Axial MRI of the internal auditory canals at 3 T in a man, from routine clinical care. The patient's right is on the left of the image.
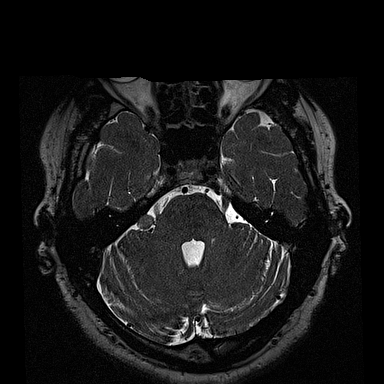
Heavily T2-weighted image, slice 40/56 from the bottom; slice spacing 0.5 mm.
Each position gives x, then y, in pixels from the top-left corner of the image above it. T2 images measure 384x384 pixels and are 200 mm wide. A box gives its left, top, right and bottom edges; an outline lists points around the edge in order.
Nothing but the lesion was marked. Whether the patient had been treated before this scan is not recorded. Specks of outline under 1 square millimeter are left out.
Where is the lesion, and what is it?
Acoustic neuroma (vestibular schwannoma) on the right, box {"x1": 138, "y1": 214, "x2": 155, "y2": 230}. On this slice it is 9.6 mm along its longest axis and 7.8 mm across. Compared with the bright fluid it appears gray.
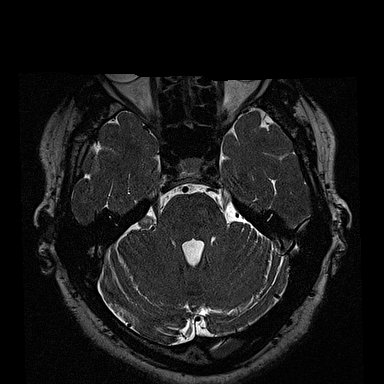
Slice 42 of 56.
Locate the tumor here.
The tumor on this image: box {"x1": 139, "y1": 216, "x2": 154, "y2": 229}. On this slice it is 8.5 mm along its longest axis and 6.5 mm across. Compared with the bright fluid it appears gray.
These levels pass through the upper part of the tumor, which is 12 mm tall in all.